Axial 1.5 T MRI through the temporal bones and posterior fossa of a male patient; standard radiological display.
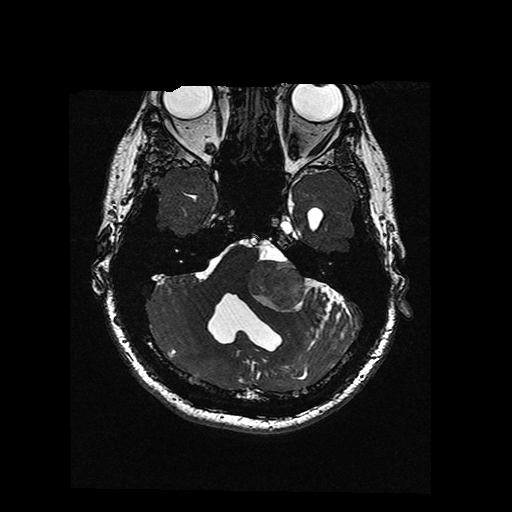
High-resolution T2-weighted (FIESTA) image, slice 69/144 from the bottom; slice spacing 0.4 mm.
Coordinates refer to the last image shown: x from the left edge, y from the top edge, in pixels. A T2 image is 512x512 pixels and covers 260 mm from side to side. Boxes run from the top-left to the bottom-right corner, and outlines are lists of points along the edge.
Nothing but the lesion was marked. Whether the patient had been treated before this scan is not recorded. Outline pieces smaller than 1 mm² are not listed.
On the patient's left side there is a vestibular schwannoma: outline [257, 260], [249, 271], [248, 288], [255, 300], [264, 306], [269, 306], [280, 313], [290, 313], [303, 297], [304, 282], [302, 276], [288, 262]. It measures 32 x 27 mm on this slice (longest diameter and the width at right angles to it). It is darker than the cerebrospinal fluid.
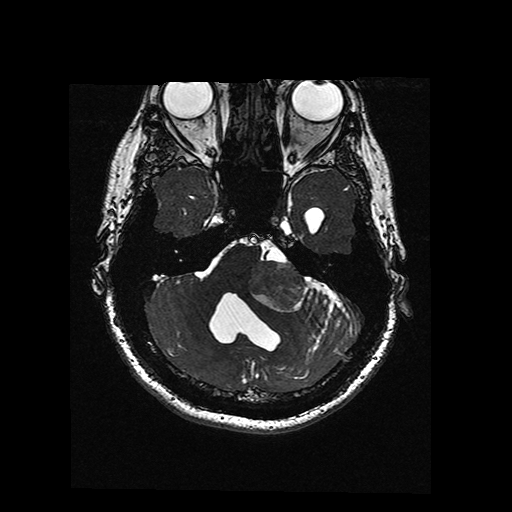
Slice 72 of 144.
The tumor on this image: outline [257, 262], [253, 266], [249, 278], [251, 294], [267, 309], [289, 313], [301, 300], [305, 292], [306, 284], [303, 277], [290, 263]. It measures 30 x 27 mm on this slice (longest diameter and the width at right angles to it).
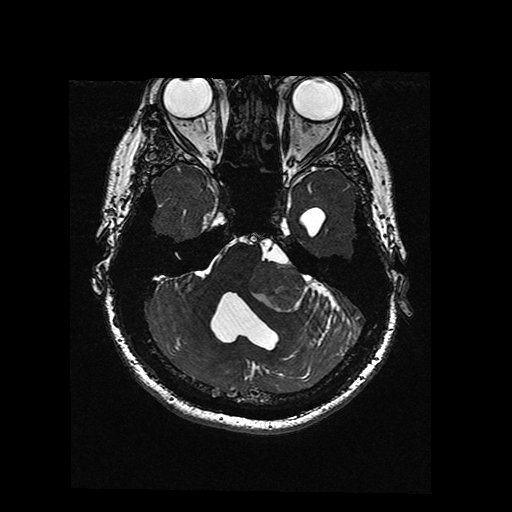
Slice 75 of 144.
The tumor on this image: outline [259, 261], [249, 279], [249, 292], [254, 298], [272, 310], [292, 313], [297, 301], [302, 299], [302, 292], [306, 286], [304, 277], [292, 266], [281, 265], [275, 261]. It measures 31 x 28 mm on this slice (longest diameter and the width at right angles to it).
These levels pass through the middle part of the tumor, which is 32 mm tall in all.